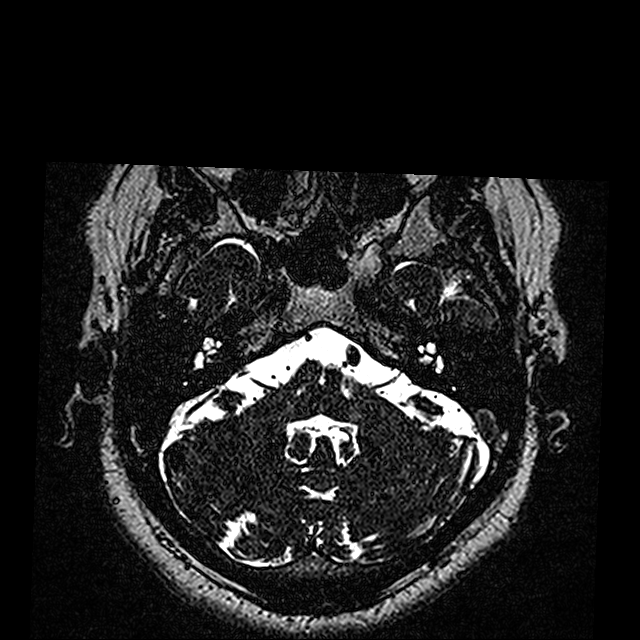
Axial MRI of the internal auditory canals at 1.5 T in a male patient, from routine clinical care. The patient's right is on the left of the image.
Heavily T2-weighted, slice 32 of 72 (counted upward, 0.6 mm apart).
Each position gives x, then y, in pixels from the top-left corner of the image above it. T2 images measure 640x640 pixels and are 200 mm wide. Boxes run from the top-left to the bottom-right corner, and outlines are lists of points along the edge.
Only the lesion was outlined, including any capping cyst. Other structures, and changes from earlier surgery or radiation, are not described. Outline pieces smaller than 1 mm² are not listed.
On the patient's right side there is a vestibular schwannoma: box (x1=211 y1=353 x2=232 y2=364). It measures 6.7 x 3.4 mm on this slice (longest diameter and the width at right angles to it). This slice clips the lower edge of the tumor.
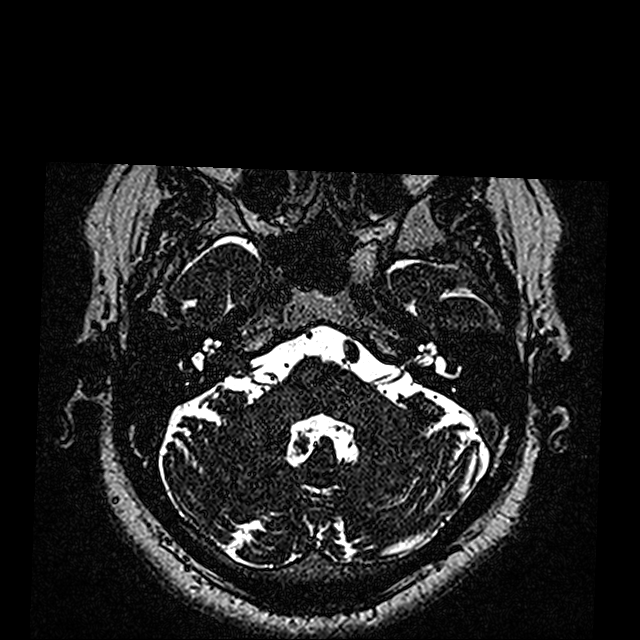
Slice 34 of 72, 1.2 mm higher.
Schwannoma, box (x1=209 y1=351 x2=252 y2=378). It measures 14 x 7.6 mm on this slice (longest diameter and the width at right angles to it). Its signal is lower than that of CSF on this sequence.
These levels pass through the lower part of the tumor, which is 6.6 mm tall in all.